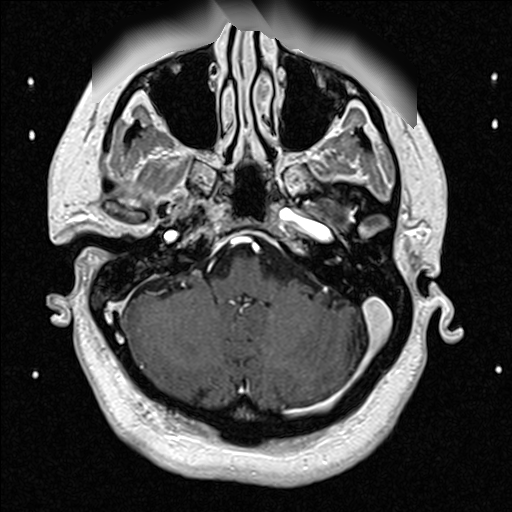
MRI through the posterior fossa, axial plane, 1.5 T. 54-year-old woman; planning study for stereotactic radiosurgery. Anterior is up and the patient's left is on the viewer's right.
Contrast-enhanced T1-weighted 3D gradient-echo, slice 38 of 160 (counted upward, 1 mm apart).
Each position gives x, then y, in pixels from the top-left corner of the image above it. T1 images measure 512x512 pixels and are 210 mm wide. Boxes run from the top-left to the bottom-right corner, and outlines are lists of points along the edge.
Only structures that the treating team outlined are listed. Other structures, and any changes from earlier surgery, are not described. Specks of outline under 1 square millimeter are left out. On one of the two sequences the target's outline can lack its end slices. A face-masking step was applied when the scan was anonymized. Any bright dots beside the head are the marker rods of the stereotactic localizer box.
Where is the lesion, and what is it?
There is a left-sided vestibular schwannoma, box [337, 257, 341, 261]. On this slice it is 2.1 mm along its longest axis and 1.7 mm across. It is bright after contrast. This slice clips the lower edge of the tumor.
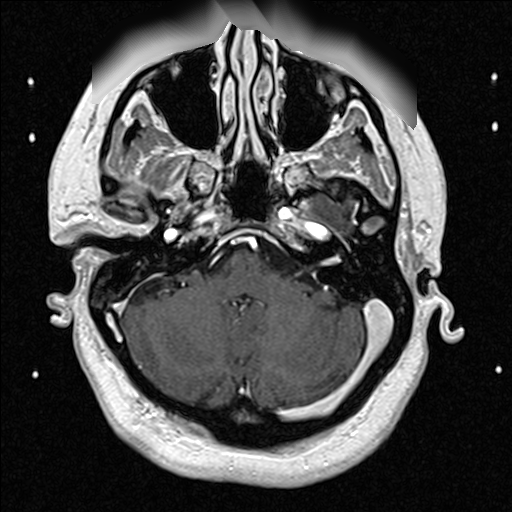
Contrast-enhanced T1-weighted 3D gradient-echo, one slice higher (39/160).
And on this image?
Schwannoma, box [321, 257, 341, 265]. On this slice it is 8.5 mm along its longest axis and 3 mm across. It is bright after contrast.
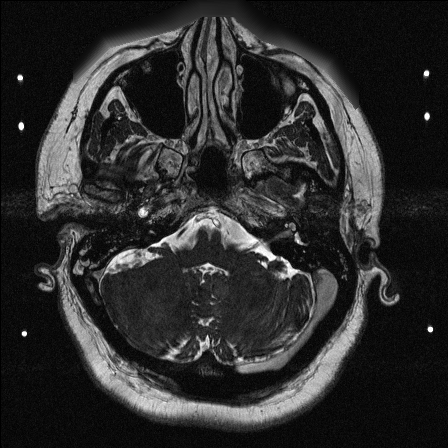
Heavily T2-weighted 3D CISS image at about the same level (slice 34 of 80).
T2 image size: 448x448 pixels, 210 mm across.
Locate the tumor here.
Schwannoma, box [276, 230, 292, 238]. On this slice it is 7.8 mm along its longest axis and 2.9 mm across.
These levels pass through the lower part of a left vestibular schwannoma that spans 5 mm from bottom to top.